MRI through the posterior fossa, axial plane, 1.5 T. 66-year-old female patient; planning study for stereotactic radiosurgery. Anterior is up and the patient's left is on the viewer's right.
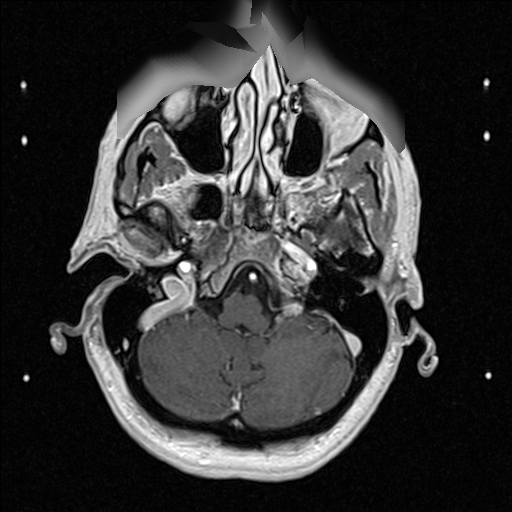
Contrast-enhanced T1-weighted 3D gradient-echo, slice 34 of 120 (counted upward, 1.5 mm apart).
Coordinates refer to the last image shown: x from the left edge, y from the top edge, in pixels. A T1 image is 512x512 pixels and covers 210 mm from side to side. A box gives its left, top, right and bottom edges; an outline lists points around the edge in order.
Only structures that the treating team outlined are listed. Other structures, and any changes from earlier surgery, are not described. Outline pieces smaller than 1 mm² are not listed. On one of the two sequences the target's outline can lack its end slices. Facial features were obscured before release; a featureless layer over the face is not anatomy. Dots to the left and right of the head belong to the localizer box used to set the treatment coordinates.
Vestibular schwannoma (acoustic neuroma) on the left, outline [284, 312], [283, 308], [284, 305], [288, 303], [294, 302], [299, 303], [303, 306], [302, 313], [298, 315], [289, 316], [286, 315]. Longest in-plane diameter 8.2 mm, perpendicular width 6 mm. It enhances and is brighter than brain. This slice clips the lower edge of the tumor.
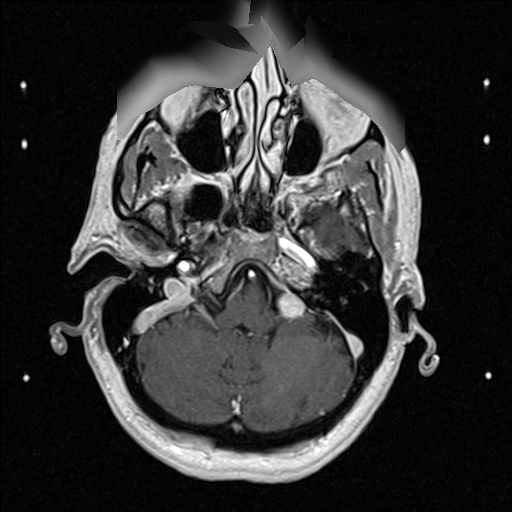
Contrast-enhanced T1-weighted 3D gradient-echo, one slice higher (35/120).
Schwannoma, outline [304, 315], [296, 319], [287, 319], [282, 316], [278, 307], [279, 298], [282, 295], [285, 292], [293, 294], [298, 297], [306, 305]. Longest in-plane diameter 12 mm, perpendicular width 10 mm. It enhances strongly and fairly evenly.
These levels pass through the lower part of the tumor, which is 21 mm tall in all.